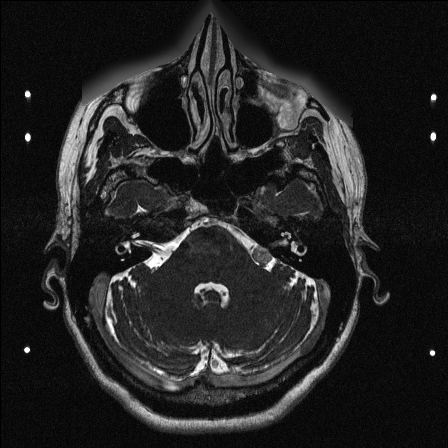
63-year-old female patient. Axial 1.5 T MRI through the skull base and posterior fossa, done to plan Gamma Knife treatment; right side of the patient on the left.
High-resolution T2-weighted (CISS), slice 32 of 80 (counted upward, 1 mm apart).
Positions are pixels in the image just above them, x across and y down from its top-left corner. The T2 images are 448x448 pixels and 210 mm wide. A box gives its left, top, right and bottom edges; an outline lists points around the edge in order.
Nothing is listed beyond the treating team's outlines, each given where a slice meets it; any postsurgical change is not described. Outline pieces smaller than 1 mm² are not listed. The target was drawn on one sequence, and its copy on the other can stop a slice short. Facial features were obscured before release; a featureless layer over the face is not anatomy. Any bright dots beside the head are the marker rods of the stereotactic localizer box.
On the patient's left side there is an acoustic neuroma (vestibular schwannoma): box x1=252, y1=245, x2=273, y2=265. On this slice it is 9.9 mm along its longest axis and 9 mm across. Its signal is lower than that of CSF on this sequence.
The left cochlea: box x1=281, y1=232, x2=291, y2=239.
This level passes through the lower part of the tumor, which is 10 mm tall in all.
At their closest over all slices, the outlines of the tumor and the cochlea are 2.9 mm apart.